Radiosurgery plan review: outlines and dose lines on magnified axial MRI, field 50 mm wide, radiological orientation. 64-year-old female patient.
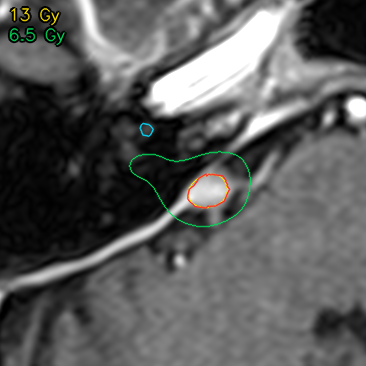
Lower level, contrast-enhanced T1-weighted 3D gradient-echo.
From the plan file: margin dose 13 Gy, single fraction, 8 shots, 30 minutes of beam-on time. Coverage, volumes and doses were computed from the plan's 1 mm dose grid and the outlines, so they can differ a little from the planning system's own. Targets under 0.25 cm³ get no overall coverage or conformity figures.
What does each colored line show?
The red line is the outline of the target, a right vestibular schwannoma. The yellow line is the prescription isodose, 13 Gy, and the green line is half of it, 6.5 Gy. Cyan: the right cochlea. The prescription line covers about 97% of the target on this slice. The cochlea lies outside the 6.5 Gy line on this slice.
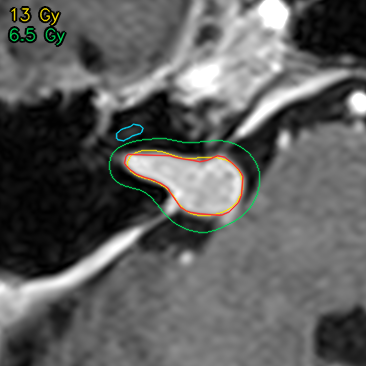
Contrast-enhanced T1-weighted 3D gradient-echo, largest cross-section of the target.
The prescription line covers about 98% of the target on this slice. The cochlea lies outside the 6.5 Gy line on this slice.
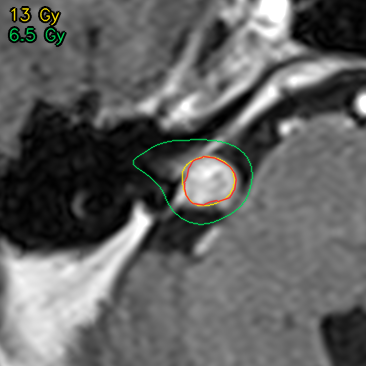
Upper level, contrast-enhanced T1-weighted 3D gradient-echo.
The prescription line covers about 97% of the target on this slice.
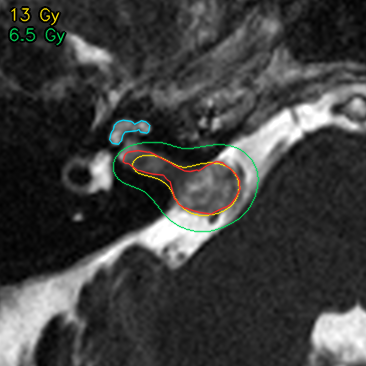
Cochlear level, high-resolution T2-weighted (CISS).
The prescription line covers about 94% of the target on this slice. The cochlea lies outside the 6.5 Gy line on this slice.
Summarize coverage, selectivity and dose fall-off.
The 13 Gy line is the 55% isodose (maximum about 24 Gy). It encloses 0.44 cm³ and covers about 95% of the 0.43 cm³ target, with selectivity near 0.93, a Paddick index near 0.88 and a gradient index near 3.0.
Over all its slices, the cochlea receives a mean dose of about 2 Gy and a maximum of about 5.3 Gy.